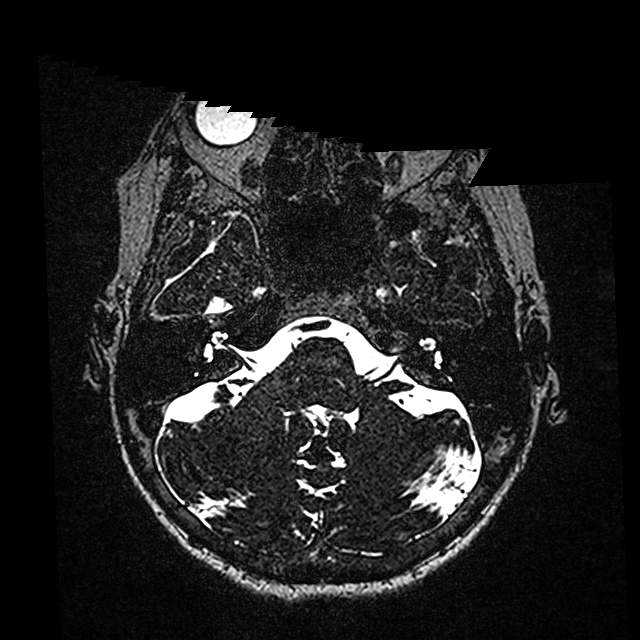
Routine clinical MRI of the inner ear region (axial, 1.5 T), female patient; right side of the patient on the left.
T2-weighted 3D SPACE, slice 35 of 72 (counted upward, 0.6 mm apart).
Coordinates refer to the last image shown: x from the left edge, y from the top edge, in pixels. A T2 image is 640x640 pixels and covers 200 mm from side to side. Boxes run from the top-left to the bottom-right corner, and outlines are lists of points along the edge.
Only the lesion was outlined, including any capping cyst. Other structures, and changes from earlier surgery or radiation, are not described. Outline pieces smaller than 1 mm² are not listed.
Acoustic neuroma (vestibular schwannoma) on the left, box {"left": 400, "top": 346, "right": 422, "bottom": 362}. It measures 7.9 x 5 mm on this slice (longest diameter and the width at right angles to it). The tumor's outline begins on this slice and continues upward.
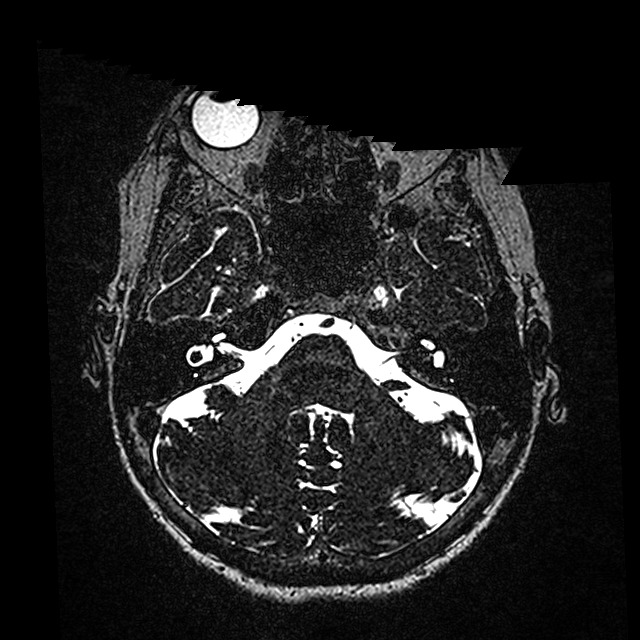
Slice 37 of 72.
The tumor on this image: outline [429,351], [427,351], [425,349], [412,349], [412,350], [409,350], [406,352], [402,352], [398,357], [398,364], [399,364], [399,366], [403,366], [403,365], [406,365], [416,359], [426,360], [429,357]. It measures 10 x 5.1 mm on this slice (longest diameter and the width at right angles to it).
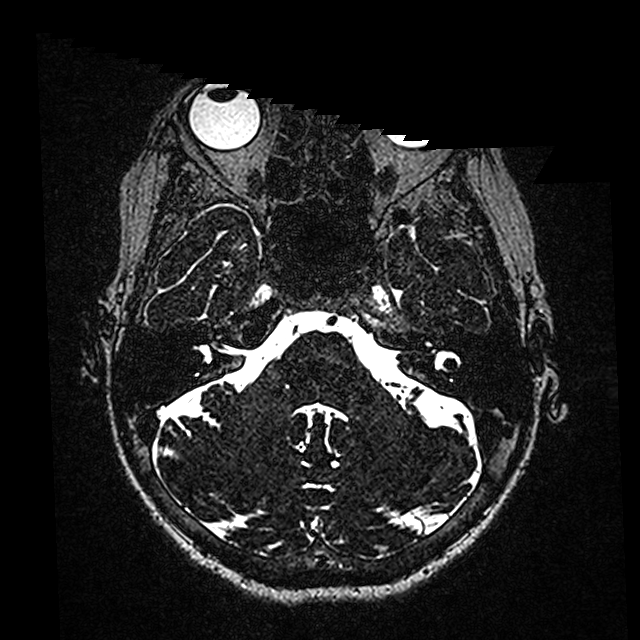
Slice 39 of 72.
The tumor on this image: outline [396,357], [398,362], [408,363], [408,364], [415,364], [420,361], [433,362], [435,360], [435,355], [433,355], [431,353], [414,352], [414,351], [398,351], [397,352], [397,357]. It measures 12 x 4.5 mm on this slice (longest diameter and the width at right angles to it). It is darker than the cerebrospinal fluid.
Largest axial size 12 x 4.5 mm, craniocaudal extent 3.6 mm, volume 0.11 cm³ (from the T2 outlines on all slices).